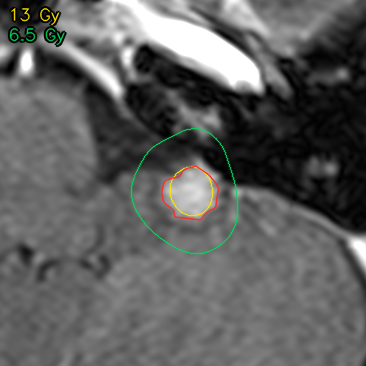
Gamma Knife treatment plan for a 52-year-old woman, shown on enlarged axial MRI (50 mm across). The patient's right is on the left of the image.
Post-gadolinium T1-weighted, lower part of the target.
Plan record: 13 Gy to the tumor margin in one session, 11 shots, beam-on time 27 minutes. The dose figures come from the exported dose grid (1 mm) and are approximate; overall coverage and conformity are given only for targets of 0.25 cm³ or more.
A left vestibular schwannoma is outlined in red. The prescription dose of 13 Gy is drawn in yellow and the 6.5 Gy isodose in green. On this slice about 76% of the target is inside the prescription isodose, and the rest lies outside it.
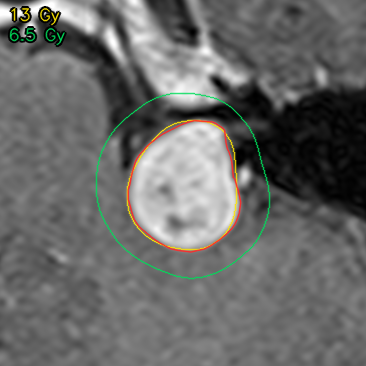
Level of the largest cross-section, post-gadolinium T1-weighted.
The prescription line covers about 98% of the target on this slice.
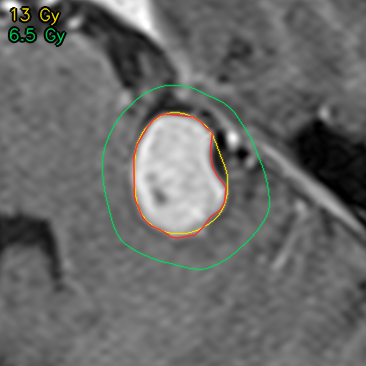
Upper level, post-gadolinium T1-weighted.
The prescription line covers about 98% of the target on this slice.
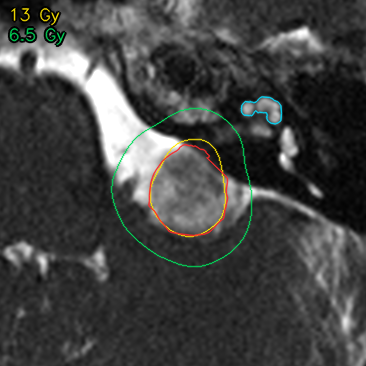
Thin-slice T2-weighted CISS, level of the cochlea.
Cyan: the left cochlea. The prescription line covers about 98% of the target on this slice. The cochlea lies outside the 6.5 Gy line on this slice.
The target volume is 2.5 cm³ and the prescription isodose volume is 2.6 cm³. Coverage is about 96% and selectivity about 0.93, for a Paddick conformity index of about 0.89. The gradient index is about 2.7. The maximum dose is about 25 Gy, so the prescription falls on the 53% isodose.
Whole-cochlea dose: mean ~3.2 Gy, maximum ~4.5 Gy.